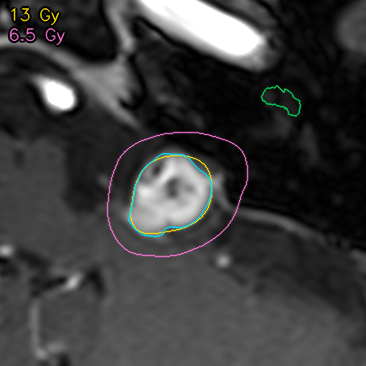
Gamma Knife treatment plan for a 56-year-old male patient, shown on enlarged axial MRI (50 mm across). The patient's right is on the left of the image.
Lower level, post-gadolinium T1-weighted.
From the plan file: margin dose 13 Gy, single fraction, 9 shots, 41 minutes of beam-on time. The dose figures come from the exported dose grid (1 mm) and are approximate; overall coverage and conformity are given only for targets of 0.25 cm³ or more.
The cyan line is the outline of the target, a left acoustic neuroma (vestibular schwannoma). The yellow line is the prescription isodose, 13 Gy, and the pink line is half of it, 6.5 Gy. Green: the left cochlea. On this slice about 98% of the target is inside the prescription isodose. On this slice the 6.5 Gy line does not reach the cochlea.
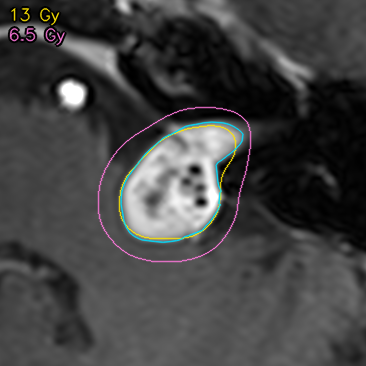
Post-gadolinium T1-weighted, largest cross-section of the target.
On this slice about 95% of the target is inside the prescription isodose.
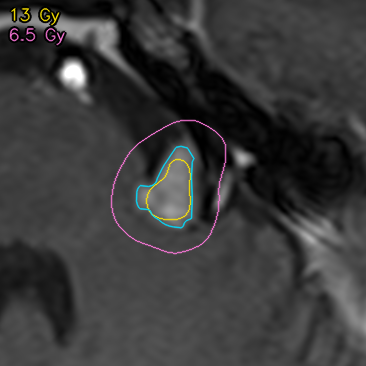
Post-gadolinium T1-weighted, upper part of the target.
On this slice about 66% of the target is inside the prescription isodose, and the rest lies outside it.
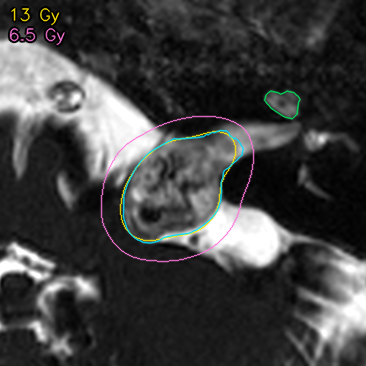
Cochlear level, thin-slice T2-weighted CISS.
On this slice about 98% of the target is inside the prescription isodose. On this slice the 6.5 Gy line does not reach the cochlea.
Target 1.4 cm³; prescription isodose volume 1.4 cm³; coverage ~94%; selectivity ~0.94; Paddick conformity index ~0.88; gradient index ~2.6; maximum dose ~29 Gy (prescription at the 45% isodose).
Over all its slices, the cochlea receives a mean dose of about 1.7 Gy and a maximum of about 2.2 Gy.